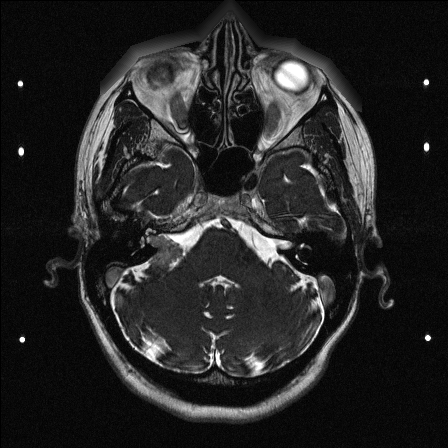
59-year-old female patient. Axial 1.5 T MRI through the skull base and posterior fossa, done to plan Gamma Knife treatment; right side of the patient on the left.
High-resolution T2-weighted (CISS), slice 37 of 80 (counted upward, 1.5 mm apart).
Findings:
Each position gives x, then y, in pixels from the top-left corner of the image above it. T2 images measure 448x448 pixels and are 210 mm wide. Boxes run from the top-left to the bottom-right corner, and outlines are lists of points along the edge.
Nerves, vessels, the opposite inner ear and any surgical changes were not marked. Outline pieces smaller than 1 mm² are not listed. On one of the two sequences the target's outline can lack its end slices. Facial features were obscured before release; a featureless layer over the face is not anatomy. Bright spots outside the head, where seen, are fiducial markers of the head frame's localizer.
Right vestibular schwannoma: outline (x=181, y=257), (x=172, y=262), (x=165, y=270), (x=158, y=265), (x=154, y=266), (x=151, y=263), (x=151, y=260), (x=160, y=248), (x=151, y=242), (x=150, y=237), (x=161, y=236), (x=172, y=240), (x=173, y=244), (x=178, y=245), (x=182, y=250). Longest in-plane diameter 17 mm, perpendicular width 15 mm. Its signal is lower than that of CSF on this sequence.
Right cochlea: box x1=145, y1=228, x2=156, y2=236.
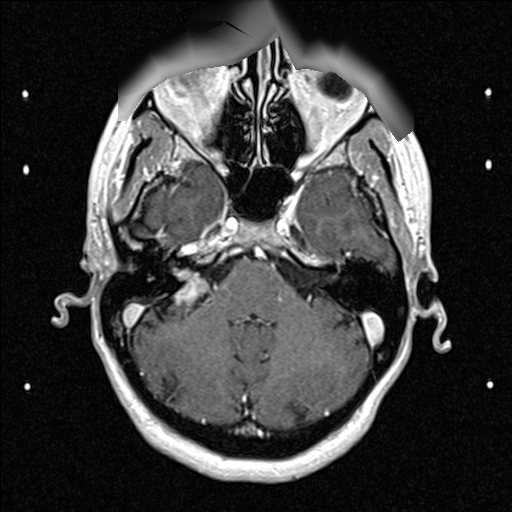
Contrast-enhanced T1-weighted image at about the same level (slice 42 of 120).
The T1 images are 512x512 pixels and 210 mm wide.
The tumor on this image: outline (x=190, y=306), (x=187, y=306), (x=184, y=302), (x=179, y=306), (x=176, y=304), (x=175, y=295), (x=187, y=283), (x=187, y=280), (x=179, y=279), (x=174, y=274), (x=174, y=268), (x=178, y=271), (x=186, y=269), (x=193, y=273), (x=199, y=273), (x=200, y=278), (x=205, y=280), (x=210, y=288), (x=208, y=291), (x=199, y=296). Longest in-plane diameter 17 mm, perpendicular width 16 mm. It enhances strongly and fairly evenly.
Right cochlea: 2 parts, box x1=168, y1=259, x2=175, y2=267; box x1=176, y1=262, x2=180, y2=266.
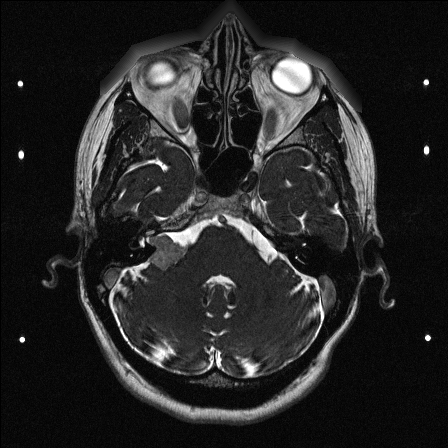
High-resolution T2-weighted (CISS), one slice higher (38/80).
The tumor on this image: outline (x=186, y=250), (x=183, y=257), (x=164, y=271), (x=153, y=262), (x=150, y=261), (x=150, y=257), (x=157, y=249), (x=150, y=242), (x=149, y=237), (x=161, y=235), (x=165, y=235), (x=170, y=238), (x=174, y=243), (x=179, y=243). Longest in-plane diameter 18 mm, perpendicular width 16 mm. Compared with the bright fluid it appears gray.
Right cochlea: box x1=146, y1=229, x2=155, y2=235.
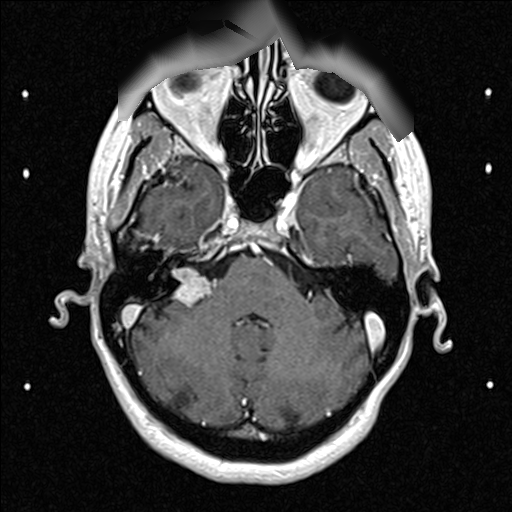
Contrast-enhanced T1-weighted image at about the same level (slice 43 of 120).
The tumor on this image: outline (x=209, y=293), (x=205, y=295), (x=203, y=298), (x=199, y=299), (x=191, y=308), (x=177, y=299), (x=173, y=299), (x=175, y=292), (x=182, y=284), (x=181, y=282), (x=174, y=277), (x=172, y=270), (x=174, y=268), (x=186, y=267), (x=195, y=270), (x=200, y=276), (x=205, y=277), (x=211, y=282). Longest in-plane diameter 18 mm, perpendicular width 15 mm. It enhances and is brighter than brain.
Right cochlea: box x1=168, y1=260, x2=179, y2=267.
IMPRESSION:
These levels pass through the lower part of the tumor, which is 18 mm tall in all.
Over all slices, the tumor's outline comes within 1 mm of the cochlea's.